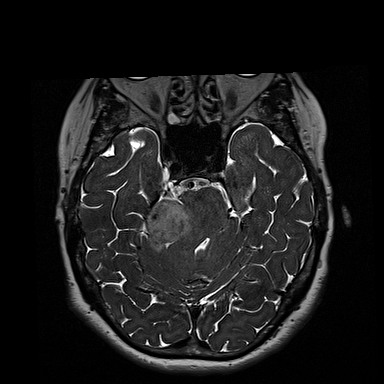
Axial 3 T MRI through the temporal bones and posterior fossa of a woman; standard radiological display.
Slice 63 of 88, high-resolution T2-weighted (SPACE) (0.5 mm spacing, numbered from below).
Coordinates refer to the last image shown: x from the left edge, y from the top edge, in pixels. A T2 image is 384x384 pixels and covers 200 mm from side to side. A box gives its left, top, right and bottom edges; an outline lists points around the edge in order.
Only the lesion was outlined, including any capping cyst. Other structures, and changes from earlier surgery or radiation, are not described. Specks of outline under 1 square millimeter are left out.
On the patient's right side there is an acoustic neuroma (vestibular schwannoma): outline (180 202), (170 199), (159 200), (154 204), (146 217), (146 225), (150 233), (149 245), (156 253), (161 253), (165 244), (174 243), (185 237), (193 224), (191 214). It measures 29 x 24 mm on this slice (longest diameter and the width at right angles to it). Its signal is lower than that of CSF on this sequence.
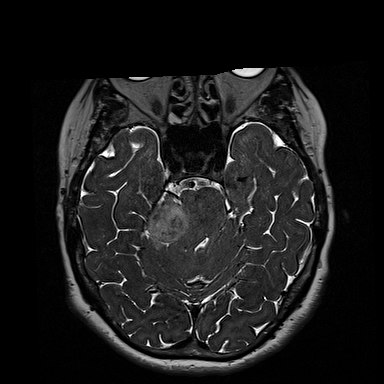
1 mm higher: slice 65/88.
Tumor: outline (177 202), (162 202), (154 208), (149 217), (149 229), (152 234), (151 240), (159 247), (163 246), (164 243), (173 243), (179 240), (188 230), (188 221), (185 210). It measures 25 x 21 mm on this slice (longest diameter and the width at right angles to it). Its signal is lower than that of CSF on this sequence.
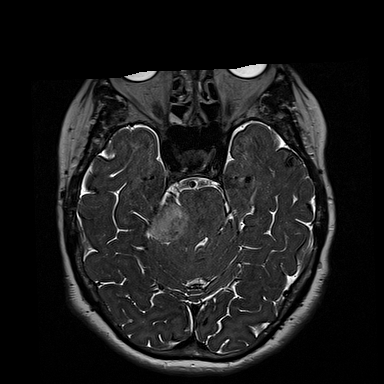
1 mm higher: slice 67/88.
Tumor: outline (170 203), (165 205), (162 212), (154 218), (153 223), (149 228), (149 232), (158 239), (174 241), (185 230), (184 210), (181 208), (181 206). It measures 22 x 17 mm on this slice (longest diameter and the width at right angles to it).
These levels pass through the upper part of a right acoustic neuroma (vestibular schwannoma) that spans 34 mm from bottom to top.